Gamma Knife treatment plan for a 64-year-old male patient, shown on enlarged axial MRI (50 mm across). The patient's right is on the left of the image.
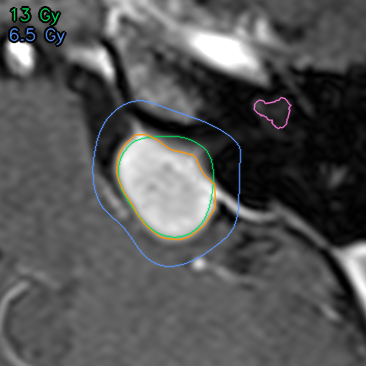
Contrast-enhanced T1-weighted 3D gradient-echo, lower part of the target.
FINDINGS:
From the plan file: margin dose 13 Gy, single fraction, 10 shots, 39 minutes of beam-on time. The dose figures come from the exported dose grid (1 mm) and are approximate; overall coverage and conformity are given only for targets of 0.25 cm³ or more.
A left vestibular schwannoma is outlined in orange. The prescription dose of 13 Gy is drawn in green and the 6.5 Gy isodose in blue. Pink: the left cochlea. On this slice about 94% of the target is inside the prescription isodose. On this slice the 6.5 Gy line does not reach the cochlea.
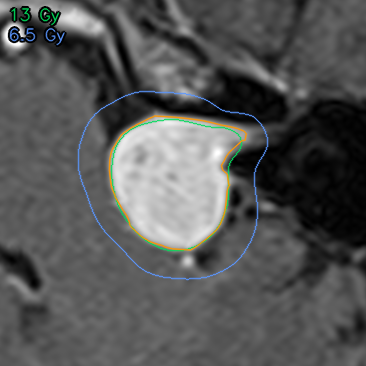
Contrast-enhanced T1-weighted 3D gradient-echo, largest cross-section of the target.
On this slice about 96% of the target is inside the prescription isodose.
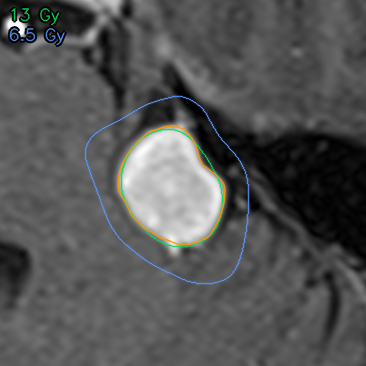
Contrast-enhanced T1-weighted 3D gradient-echo, upper part of the target.
On this slice about 98% of the target is inside the prescription isodose.
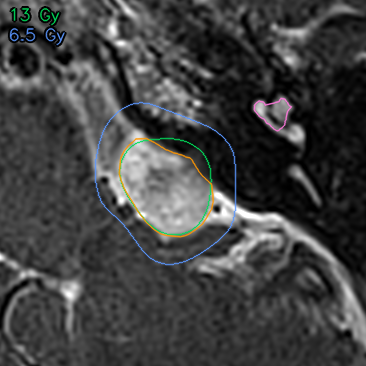
Cochlear level, high-resolution T2-weighted.
On this slice about 95% of the target is inside the prescription isodose. On this slice the 6.5 Gy line does not reach the cochlea.
IMPRESSION:
The target volume is 2.5 cm³ and the prescription isodose volume is 2.5 cm³. Coverage is about 95% and selectivity about 0.94, for a Paddick conformity index of about 0.90. The gradient index is about 2.5. The maximum dose is about 22 Gy, so the prescription falls on the 58% isodose.
Over all its slices, the cochlea receives a mean dose of about 2.4 Gy and a maximum of about 4.2 Gy.